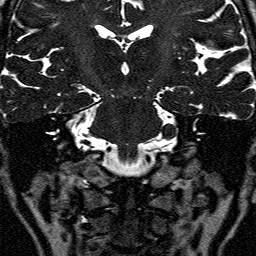
Coronal MRI of the internal auditory canals at 1 T in a female patient, from routine clinical care. The patient's right is on the left of the image.
Thin-slice T2-weighted, slice 21 of 30 (counted from the front, 0.7 mm apart).
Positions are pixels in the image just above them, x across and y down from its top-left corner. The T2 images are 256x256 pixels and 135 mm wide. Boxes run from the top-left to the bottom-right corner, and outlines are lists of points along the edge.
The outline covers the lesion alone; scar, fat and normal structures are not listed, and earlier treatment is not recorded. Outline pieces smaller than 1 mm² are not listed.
Vestibular schwannoma on the left, outline (171, 123), (167, 123), (165, 126), (162, 127), (161, 132), (163, 134), (163, 138), (166, 139), (166, 141), (169, 141), (169, 139), (174, 138), (177, 133), (176, 128), (173, 127). On this slice it is 9.8 mm along its longest axis and 8.4 mm across. It is darker than the cerebrospinal fluid.
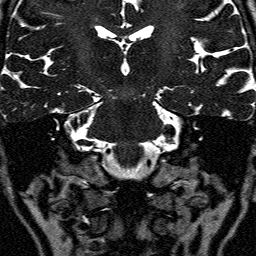
Slice 23 of 30, 1.4 mm further back.
The tumor on this image: outline (166, 124), (165, 127), (163, 128), (163, 134), (165, 134), (165, 139), (172, 139), (172, 137), (174, 137), (174, 135), (176, 133), (175, 128), (173, 128), (171, 124). On this slice it is 8.4 mm along its longest axis and 7 mm across.
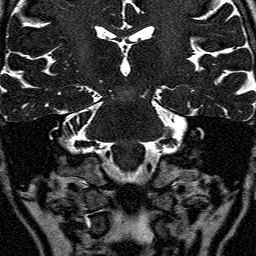
Slice 25 of 30, 1.4 mm further back.
The tumor on this image: 2 parts, box [167, 134, 173, 139]; box [166, 127, 170, 131].
These levels pass through the back part of a left vestibular schwannoma that spans 13 mm from front to back.